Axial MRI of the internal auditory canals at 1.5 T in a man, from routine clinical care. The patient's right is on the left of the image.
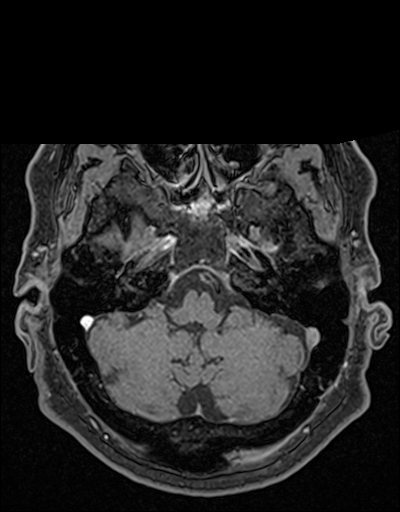
Post-gadolinium T1-weighted image, slice 15/36 from the bottom; slice spacing 0.9 mm.
FINDINGS:
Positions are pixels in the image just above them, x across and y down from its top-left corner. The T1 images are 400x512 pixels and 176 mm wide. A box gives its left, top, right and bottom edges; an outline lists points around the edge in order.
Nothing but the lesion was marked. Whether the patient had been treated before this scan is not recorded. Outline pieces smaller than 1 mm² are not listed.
On the patient's left side there is a vestibular schwannoma: box {"left": 255, "top": 287, "right": 268, "bottom": 295}. Longest in-plane diameter 6.2 mm, perpendicular width 4.7 mm. The tumor's outline begins on this slice and continues upward.
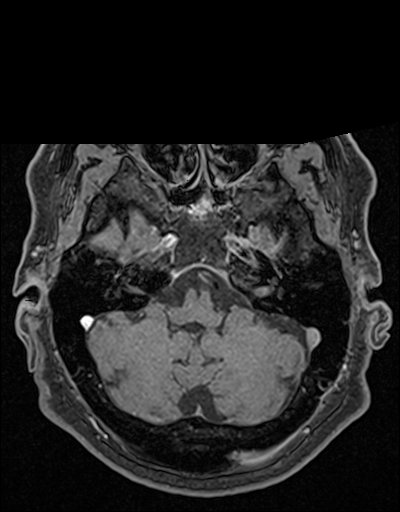
0.9 mm higher: slice 16/36.
Schwannoma, box {"left": 253, "top": 285, "right": 275, "bottom": 297}. Longest in-plane diameter 10 mm, perpendicular width 5.8 mm.
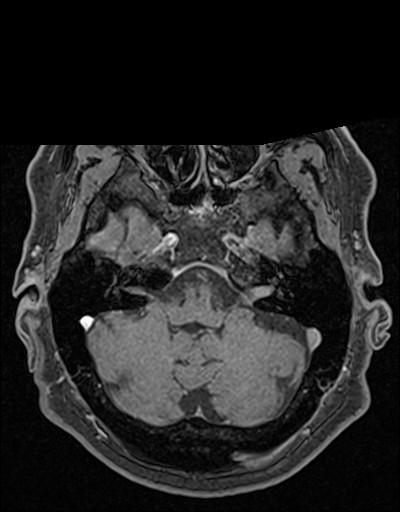
0.9 mm higher: slice 17/36.
Schwannoma, box {"left": 242, "top": 285, "right": 275, "bottom": 305}. Longest in-plane diameter 16 mm, perpendicular width 7.2 mm.
Impression:
These levels pass through the lower part of a left vestibular schwannoma that spans 11 mm from bottom to top.